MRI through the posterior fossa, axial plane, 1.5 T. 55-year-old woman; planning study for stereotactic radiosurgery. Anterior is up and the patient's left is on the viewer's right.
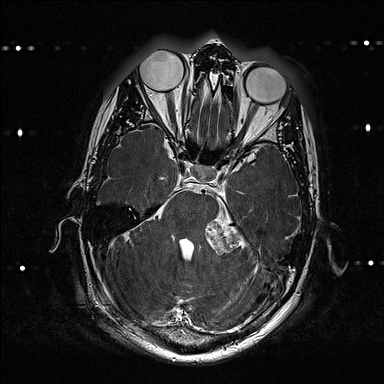
Slice 25 of 40, T2-weighted 3D turbo spin-echo (1.5 mm spacing, numbered from below).
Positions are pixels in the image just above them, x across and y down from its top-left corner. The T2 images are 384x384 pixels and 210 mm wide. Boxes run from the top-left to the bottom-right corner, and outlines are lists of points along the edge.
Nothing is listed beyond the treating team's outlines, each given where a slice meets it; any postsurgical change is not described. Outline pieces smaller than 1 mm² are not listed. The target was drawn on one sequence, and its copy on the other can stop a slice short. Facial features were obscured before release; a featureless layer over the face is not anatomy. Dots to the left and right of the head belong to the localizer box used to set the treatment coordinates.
On the patient's left side there is a vestibular schwannoma (acoustic neuroma): outline (239, 242), (234, 249), (228, 252), (219, 252), (215, 251), (206, 239), (205, 236), (206, 227), (212, 220), (216, 221), (237, 231), (239, 234). Longest in-plane diameter 20 mm, perpendicular width 15 mm.
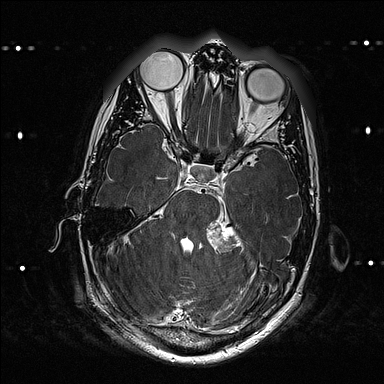
T2-weighted 3D turbo spin-echo, one slice higher (26/40).
The tumor on this image: outline (231, 249), (226, 251), (220, 251), (214, 249), (207, 236), (207, 229), (212, 222), (214, 221), (217, 222), (225, 232), (228, 233), (236, 236), (238, 239), (237, 242). Longest in-plane diameter 18 mm, perpendicular width 14 mm.
These levels pass through the upper part of the tumor, which is 22 mm tall in all.